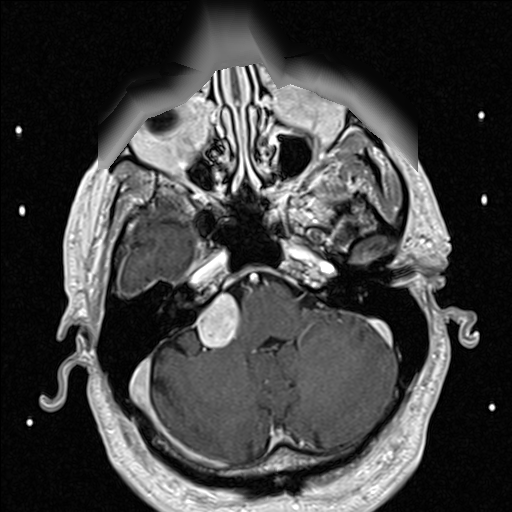
Stereotactic planning MRI (1.5 T), axial, 58-year-old man. Standard radiological display.
Slice 42 of 120, contrast-enhanced T1-weighted 3D gradient-echo (1.5 mm spacing, numbered from below).
Findings:
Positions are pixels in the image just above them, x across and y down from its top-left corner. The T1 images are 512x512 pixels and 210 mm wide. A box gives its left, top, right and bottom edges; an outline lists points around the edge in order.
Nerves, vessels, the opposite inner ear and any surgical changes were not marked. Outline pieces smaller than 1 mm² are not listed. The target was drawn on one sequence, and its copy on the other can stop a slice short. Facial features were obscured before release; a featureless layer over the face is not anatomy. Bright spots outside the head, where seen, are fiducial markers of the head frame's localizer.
There is a right-sided vestibular schwannoma, outline (222,293), (229,294), (235,300), (241,318), (240,325), (227,345), (222,348), (210,348), (204,346), (200,339), (197,329), (198,319), (201,313). It measures 24 x 17 mm on this slice (longest diameter and the width at right angles to it). The lesion enhances fairly homogeneously.
The right cochlea: box (x1=174 y1=293 x2=187 y2=301).
Summary:
This level passes through the lower part of the tumor, which is 24 mm tall in all.
The shortest distance from the tumor to the cochlea, over all slices, is 1 mm.